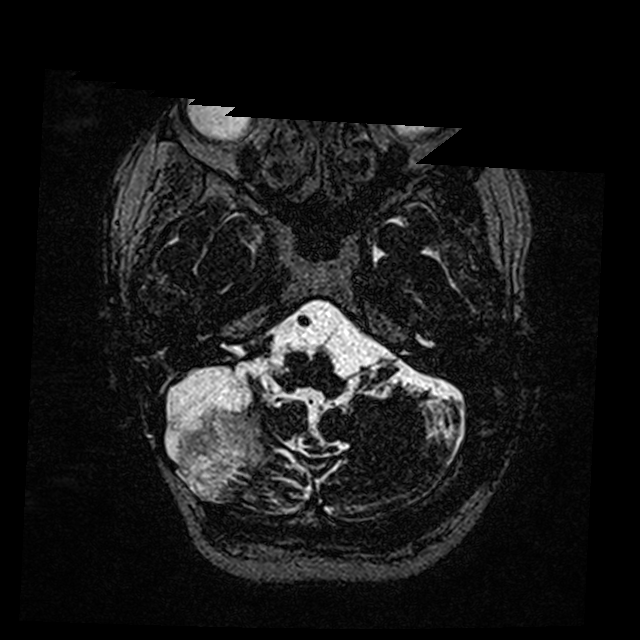
Routine clinical MRI of the inner ear region (axial, 1.5 T), male patient; right side of the patient on the left. The plane is angled, so extents across slices are measured along the stack.
T2-weighted 3D SPACE image, slice 28/72 from the bottom; slice spacing 0.6 mm.
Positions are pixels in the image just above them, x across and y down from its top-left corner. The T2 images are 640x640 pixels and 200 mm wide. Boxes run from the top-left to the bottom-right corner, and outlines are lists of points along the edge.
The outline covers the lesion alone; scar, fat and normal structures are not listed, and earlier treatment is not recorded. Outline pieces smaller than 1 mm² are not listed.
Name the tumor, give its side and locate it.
On the patient's right side there is a vestibular schwannoma (acoustic neuroma): box left=245, top=336, right=266, bottom=351. It measures 7.7 x 4.2 mm on this slice (longest diameter and the width at right angles to it). This slice clips the lower edge of the tumor.
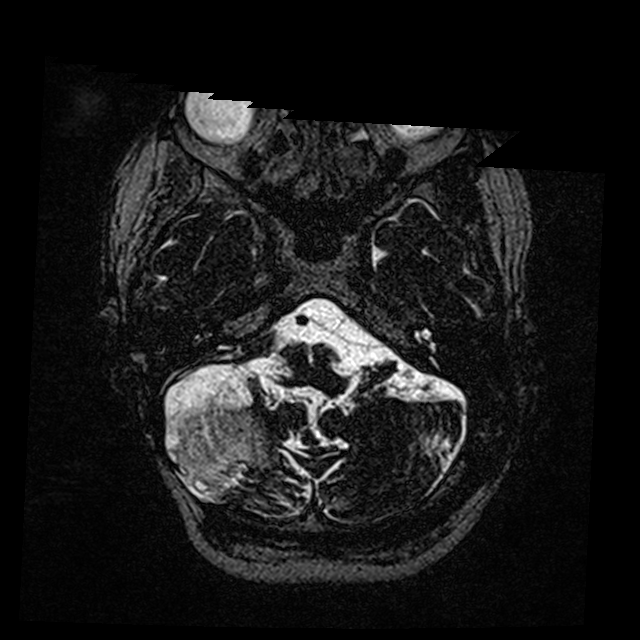
Slice 30 of 72, 1.2 mm higher.
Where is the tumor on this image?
Tumor: box left=244, top=333, right=275, bottom=354. It measures 11 x 5.7 mm on this slice (longest diameter and the width at right angles to it). It is darker than the cerebrospinal fluid.
These levels pass through the lower part of a right vestibular schwannoma (acoustic neuroma) that spans 13 mm from bottom to top.